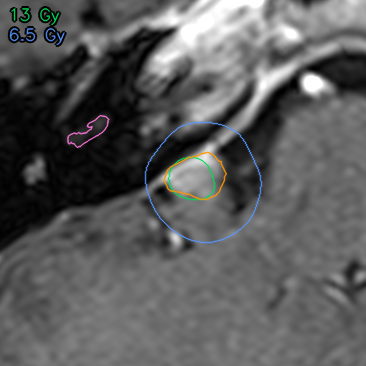
Radiosurgery plan review: outlines and dose lines on magnified axial MRI, field 50 mm wide, radiological orientation. 48-year-old female patient.
Lower level, T1-weighted with contrast.
FINDINGS:
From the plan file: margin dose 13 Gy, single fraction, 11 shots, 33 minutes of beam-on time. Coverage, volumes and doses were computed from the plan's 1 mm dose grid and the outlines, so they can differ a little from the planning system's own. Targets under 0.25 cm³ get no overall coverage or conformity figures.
The orange line is the outline of the target, a right acoustic neuroma (vestibular schwannoma). The green line is the prescription isodose, 13 Gy, and the blue line is half of it, 6.5 Gy. The pink line outlines the right cochlea. The prescription line covers about 71% of the target on this slice. The cochlea lies outside the 6.5 Gy line on this slice.
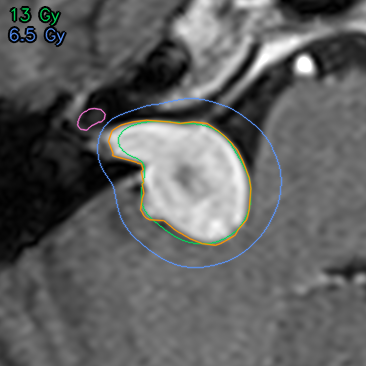
T1-weighted with contrast, largest cross-section of the target.
On this slice about 94% of the target is inside the prescription isodose. The cochlea lies outside the 6.5 Gy line on this slice.
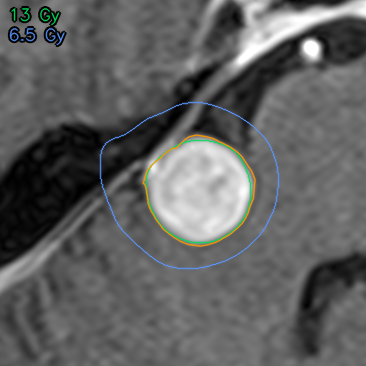
Upper level, T1-weighted with contrast.
On this slice about 95% of the target is inside the prescription isodose.
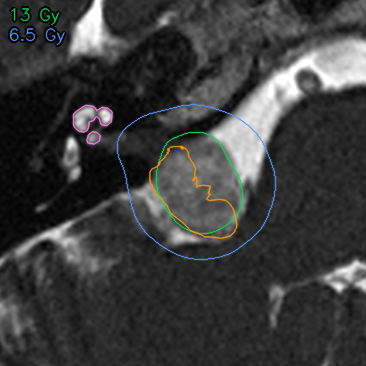
Cochlear level, CISS.
On this slice about 90% of the target is inside the prescription isodose. The cochlea lies outside the 6.5 Gy line on this slice.
Summary:
The target volume is 2.0 cm³ and the prescription isodose volume is 1.9 cm³. Coverage is about 92% and selectivity about 0.93, for a Paddick conformity index of about 0.86. The gradient index is about 2.8. The maximum dose is about 24 Gy, so the prescription falls on the 53% isodose.
Over all its slices, the cochlea receives a mean dose of about 2.4 Gy and a maximum of about 5.4 Gy.